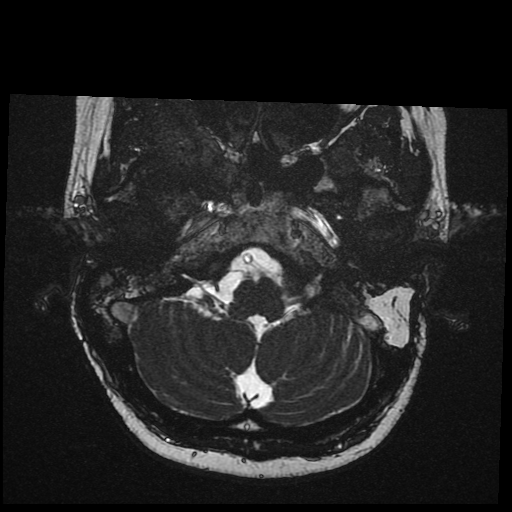
Axial MRI of the internal auditory canals at 1.5 T in a female patient, from routine clinical care. The patient's right is on the left of the image.
Heavily T2-weighted 3D FIESTA image, slice 18/64 from the bottom; slice spacing 0.5 mm.
FINDINGS:
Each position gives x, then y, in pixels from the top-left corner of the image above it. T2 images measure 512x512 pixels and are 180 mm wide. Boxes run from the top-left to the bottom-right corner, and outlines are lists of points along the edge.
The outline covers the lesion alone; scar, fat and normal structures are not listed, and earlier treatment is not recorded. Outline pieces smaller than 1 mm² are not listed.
On the patient's left side there is a vestibular schwannoma: box [282, 270, 301, 295]. Longest in-plane diameter 9.4 mm, perpendicular width 6.8 mm. Its signal is lower than that of CSF on this sequence. The tumor's outline begins on this slice and continues upward.
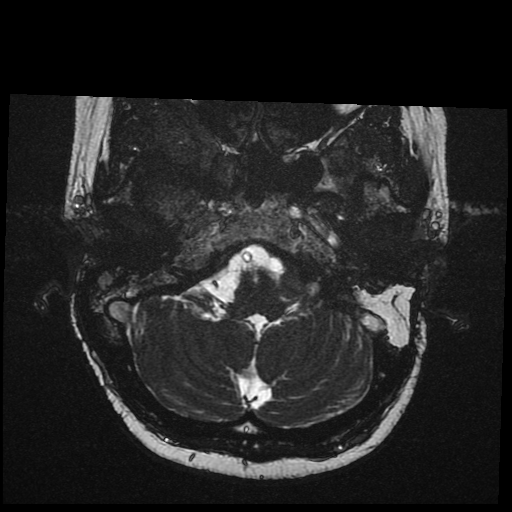
Slice 20 of 64.
Tumor: box [279, 271, 305, 297]. Longest in-plane diameter 10 mm, perpendicular width 8.8 mm.
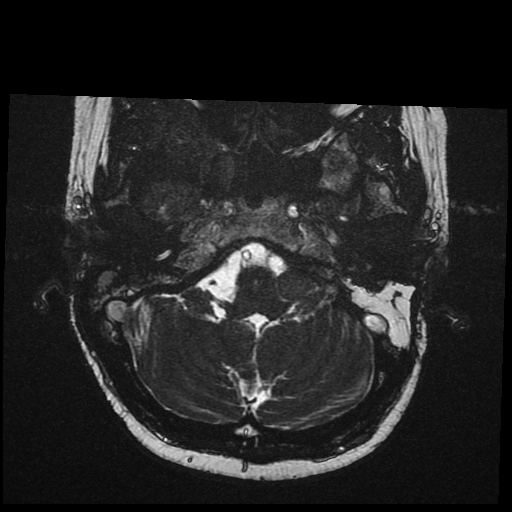
Slice 22 of 64.
Tumor: box [279, 271, 311, 300]. Longest in-plane diameter 12 mm, perpendicular width 11 mm. Its signal is lower than that of CSF on this sequence.
Summary:
These levels pass through the lower part of a left vestibular schwannoma that spans 18 mm from bottom to top.